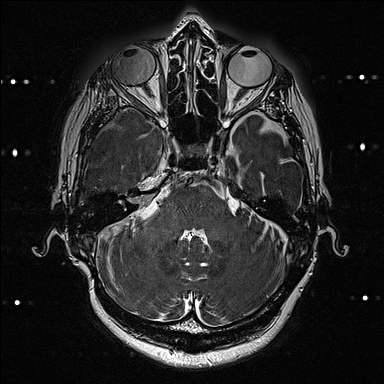
Stereotactic planning MRI (1.5 T), axial, 63-year-old woman. Standard radiological display.
T2-weighted 3D turbo spin-echo image, slice 27/40 from the bottom; slice spacing 1.5 mm.
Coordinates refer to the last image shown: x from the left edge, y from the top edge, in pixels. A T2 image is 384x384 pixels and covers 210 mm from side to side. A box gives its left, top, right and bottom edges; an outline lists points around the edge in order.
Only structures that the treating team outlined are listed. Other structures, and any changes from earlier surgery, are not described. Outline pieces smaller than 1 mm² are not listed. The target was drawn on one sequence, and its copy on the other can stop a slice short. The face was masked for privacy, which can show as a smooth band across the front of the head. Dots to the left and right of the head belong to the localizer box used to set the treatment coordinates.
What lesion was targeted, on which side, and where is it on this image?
Right vestibular schwannoma (acoustic neuroma): box {"left": 130, "top": 193, "right": 156, "bottom": 210}. It measures 15 x 7.8 mm on this slice (longest diameter and the width at right angles to it). Its signal is lower than that of CSF on this sequence.
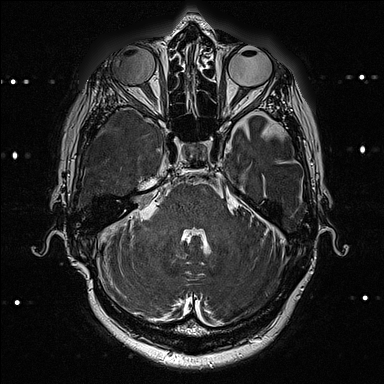
Slice 28 of 40, T2-weighted 3D turbo spin-echo.
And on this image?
Tumor: box {"left": 133, "top": 191, "right": 157, "bottom": 210}. It measures 13 x 8.4 mm on this slice (longest diameter and the width at right angles to it).
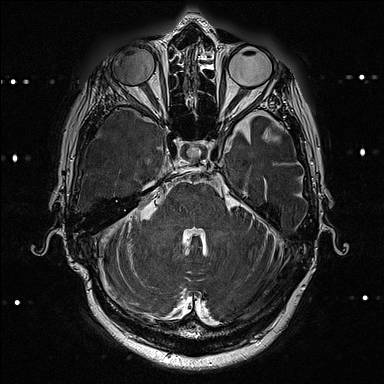
Slice 29 of 40, T2-weighted 3D turbo spin-echo.
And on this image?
Tumor: outline [157,192], [156,196], [147,206], [142,209], [139,209], [137,202], [138,198], [148,195], [152,192]. It measures 13 x 6.7 mm on this slice (longest diameter and the width at right angles to it). It is darker than the cerebrospinal fluid.
These levels pass through the middle part of the tumor, which is 10 mm tall in all.